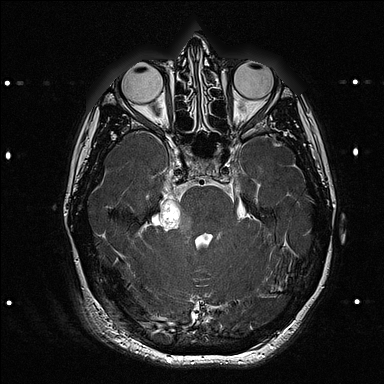
39-year-old female patient. Axial 1.5 T MRI through the skull base and posterior fossa, done to plan Gamma Knife treatment; right side of the patient on the left.
Thin-slice T2-weighted TSE, slice 24 of 40 (counted upward, 1.5 mm apart).
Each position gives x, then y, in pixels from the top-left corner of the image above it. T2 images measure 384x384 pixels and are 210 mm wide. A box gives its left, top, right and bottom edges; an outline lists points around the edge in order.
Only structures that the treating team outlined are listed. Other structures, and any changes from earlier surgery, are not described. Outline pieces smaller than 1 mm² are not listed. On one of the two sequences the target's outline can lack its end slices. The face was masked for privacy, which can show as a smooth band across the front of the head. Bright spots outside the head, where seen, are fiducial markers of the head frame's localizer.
Right vestibular schwannoma: outline (170,199), (175,202), (179,208), (180,215), (176,225), (173,228), (164,227), (160,223), (159,215), (164,201), (166,199). It measures 16 x 12 mm on this slice (longest diameter and the width at right angles to it).
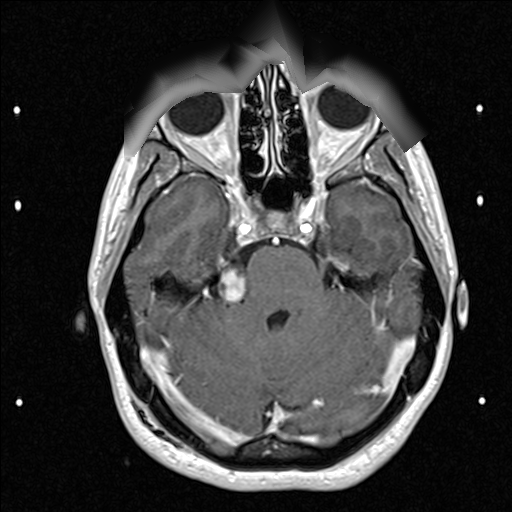
The matching post-gadolinium T1-weighted slice (43 of 120).
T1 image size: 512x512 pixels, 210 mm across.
Schwannoma, outline (234,264), (242,269), (246,277), (247,288), (242,300), (238,303), (229,303), (224,302), (220,298), (218,286), (224,268), (228,264). It measures 17 x 13 mm on this slice (longest diameter and the width at right angles to it). Enhancement is heterogeneous, with some poorly enhancing parts.
This level passes through the upper part of a right vestibular schwannoma that spans 27 mm from bottom to top.